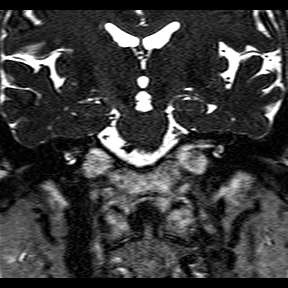
Coronal MRI of the internal auditory canals at 1.5 T in a female patient, from routine clinical care. The patient's right is on the left of the image. The plane is angled, so extents across slices are measured along the stack.
T2-weighted 3D DRIVE, slice 18 of 45 (counted from the front, 0.7 mm apart).
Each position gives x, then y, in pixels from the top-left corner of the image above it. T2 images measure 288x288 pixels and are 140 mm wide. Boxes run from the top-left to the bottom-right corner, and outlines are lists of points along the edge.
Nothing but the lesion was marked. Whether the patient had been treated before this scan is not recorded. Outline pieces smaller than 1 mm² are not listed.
On the patient's left side there is a vestibular schwannoma (acoustic neuroma): box {"left": 179, "top": 134, "right": 203, "bottom": 144}. Longest in-plane diameter 12 mm, perpendicular width 4.1 mm.
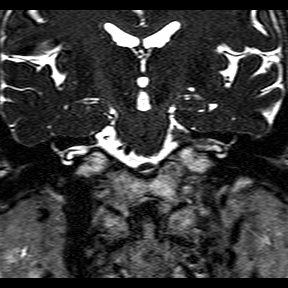
1.4 mm further back: slice 20/45.
Schwannoma, outline [171,131], [174,133], [174,139], [173,139], [174,141], [181,141], [185,144], [205,144], [206,143], [205,138], [190,138], [191,134], [186,134], [186,131], [181,131], [180,129], [176,129], [176,130]. Longest in-plane diameter 18 mm, perpendicular width 6.4 mm. Compared with the bright fluid it appears gray.
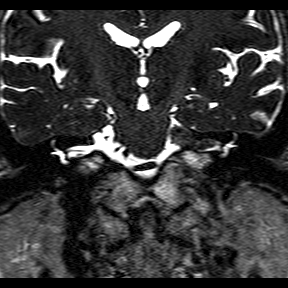
1.4 mm further back: slice 22/45.
Schwannoma, outline [168,131], [172,134], [172,137], [170,137], [171,140], [175,142], [177,146], [187,146], [187,148], [213,147], [214,145], [206,144], [205,138], [192,138], [193,134], [184,127], [174,127], [174,129]. Longest in-plane diameter 23 mm, perpendicular width 9.7 mm.
These levels pass through the front part of a left vestibular schwannoma (acoustic neuroma) that spans 17 mm from front to back.